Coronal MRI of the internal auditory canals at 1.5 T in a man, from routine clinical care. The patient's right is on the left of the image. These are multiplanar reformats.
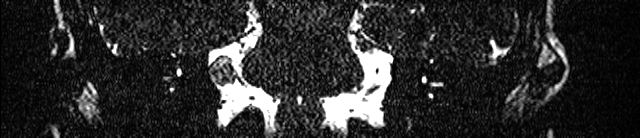
Slice 75 of 136, T2-weighted (0.4 mm spacing, numbered from anterior to posterior).
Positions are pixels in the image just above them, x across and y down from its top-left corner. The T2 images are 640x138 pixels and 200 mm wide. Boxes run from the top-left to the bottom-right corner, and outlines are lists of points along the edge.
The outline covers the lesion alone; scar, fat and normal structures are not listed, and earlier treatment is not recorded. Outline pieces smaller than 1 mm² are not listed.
Right vestibular schwannoma: box {"x1": 206, "y1": 55, "x2": 236, "y2": 85}. On this slice it is 9.9 mm along its longest axis and 9.5 mm across. It is darker than the cerebrospinal fluid.
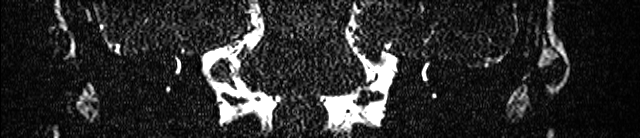
Slice 78 of 136, 1.2 mm further back.
Schwannoma, box {"x1": 210, "y1": 58, "x2": 235, "y2": 84}. On this slice it is 8.9 mm along its longest axis and 8.1 mm across.
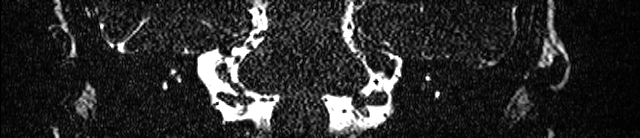
Slice 81 of 136, 1.2 mm further back.
Schwannoma, box {"x1": 215, "y1": 63, "x2": 230, "y2": 81}. On this slice it is 6.2 mm along its longest axis and 5 mm across.
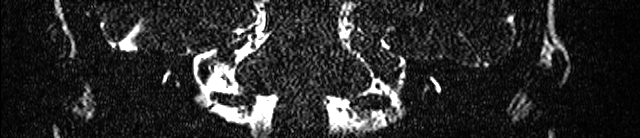
Slice 84 of 136, 1.2 mm further back.
Schwannoma, box {"x1": 223, "y1": 75, "x2": 228, "y2": 80}. On this slice it is 1.9 mm along its longest axis and 1.8 mm across. This is the most posterior slice with a tumor outline.
These levels pass through the back part of a right vestibular schwannoma that spans 11 mm from front to back.